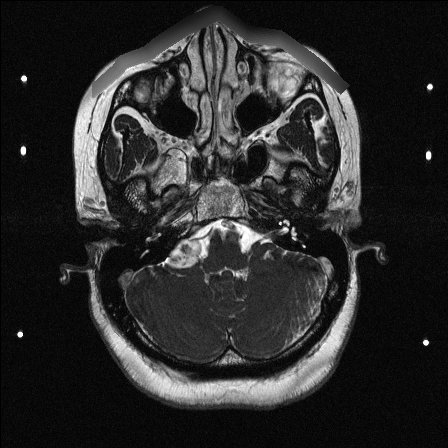
Axial MRI of the head at 1.5 T in a 38-year-old woman, acquired for Gamma Knife radiosurgery planning. The patient's right is on the left of the image.
Slice 28 of 80, CISS (1.5 mm spacing, numbered from below).
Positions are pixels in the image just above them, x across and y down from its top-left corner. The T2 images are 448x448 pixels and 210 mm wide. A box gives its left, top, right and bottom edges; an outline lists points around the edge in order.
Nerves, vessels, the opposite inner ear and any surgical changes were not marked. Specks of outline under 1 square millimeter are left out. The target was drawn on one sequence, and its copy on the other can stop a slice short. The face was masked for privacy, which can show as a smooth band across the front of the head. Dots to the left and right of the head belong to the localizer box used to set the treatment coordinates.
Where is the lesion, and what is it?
On the patient's right side there is an acoustic neuroma (vestibular schwannoma): outline (198, 242), (200, 245), (197, 262), (194, 265), (189, 268), (182, 269), (172, 267), (168, 264), (169, 258), (171, 253), (180, 242), (188, 239). It measures 18 x 12 mm on this slice (longest diameter and the width at right angles to it).
This level passes through the lower part of a right acoustic neuroma (vestibular schwannoma) that spans 16 mm from bottom to top.